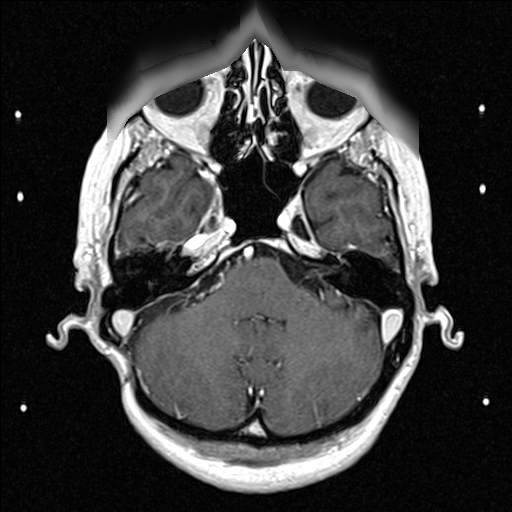
MRI through the posterior fossa, axial plane, 1.5 T. 63-year-old female patient; planning study for stereotactic radiosurgery. Anterior is up and the patient's left is on the viewer's right.
Contrast-enhanced T1-weighted image, slice 36/120 from the bottom; slice spacing 1.5 mm.
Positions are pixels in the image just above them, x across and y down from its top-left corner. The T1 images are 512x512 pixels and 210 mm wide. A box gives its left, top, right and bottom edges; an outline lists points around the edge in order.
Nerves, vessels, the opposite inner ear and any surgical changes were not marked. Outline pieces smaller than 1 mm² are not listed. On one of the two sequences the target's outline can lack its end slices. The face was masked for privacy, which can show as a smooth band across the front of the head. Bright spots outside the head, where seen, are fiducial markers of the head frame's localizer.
Cochlea on the right, 2 parts, box x1=169, y1=262, x2=177, y2=270; box x1=178, y1=263, x2=182, y2=269.
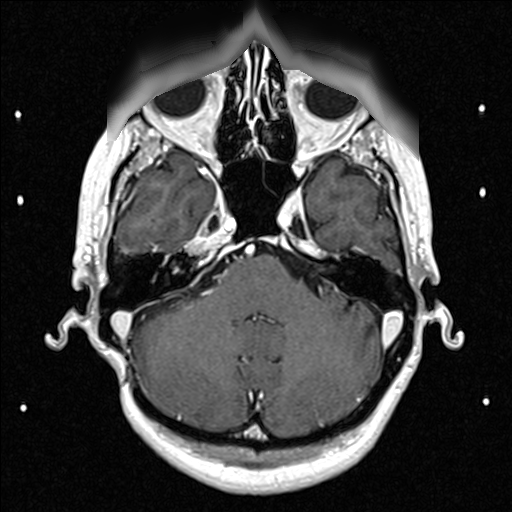
Slice 37 of 120, contrast-enhanced T1-weighted.
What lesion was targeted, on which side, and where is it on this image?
On the patient's right side there is a vestibular schwannoma: box x1=171, y1=266, x2=182, y2=275. On this slice it is 4.6 mm along its longest axis and 3.9 mm across. This is the lowest slice with a tumor outline.
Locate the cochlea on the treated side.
Cochlea on the right, 2 parts, box x1=169, y1=260, x2=177, y2=269; box x1=178, y1=261, x2=182, y2=266.
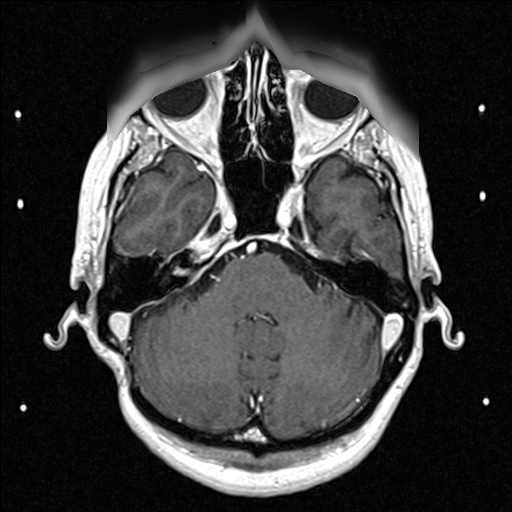
Slice 38 of 120, contrast-enhanced T1-weighted.
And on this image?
The tumor on this image: outline (x=201, y=270), (x=201, y=275), (x=197, y=280), (x=192, y=284), (x=189, y=284), (x=184, y=276), (x=179, y=277), (x=173, y=274), (x=171, y=272), (x=174, y=269), (x=181, y=267), (x=193, y=269), (x=199, y=269). On this slice it is 12 mm along its longest axis and 7 mm across. It is largely non-enhancing inside, a cystic-looking pattern.
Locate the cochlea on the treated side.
Cochlea on the right, box x1=170, y1=262, x2=180, y2=269.
These levels pass through the lower part of the tumor, which is 10 mm tall in all.
At its closest, the tumor reaches to within a millimeter of the cochlea.